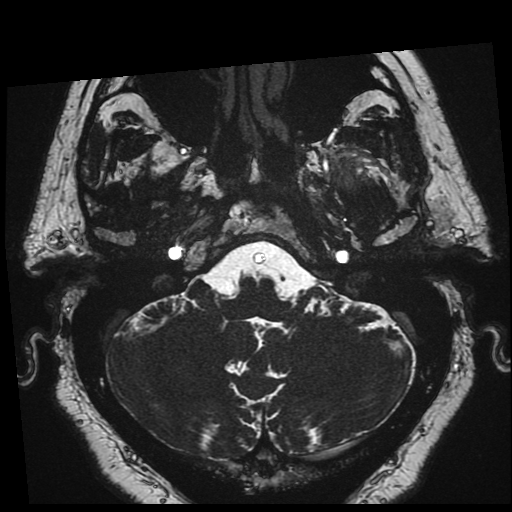
Axial MRI of the internal auditory canals at 1.5 T in a male patient, from routine clinical care. The patient's right is on the left of the image.
Heavily T2-weighted 3D FIESTA, slice 26 of 68 (counted upward, 0.5 mm apart).
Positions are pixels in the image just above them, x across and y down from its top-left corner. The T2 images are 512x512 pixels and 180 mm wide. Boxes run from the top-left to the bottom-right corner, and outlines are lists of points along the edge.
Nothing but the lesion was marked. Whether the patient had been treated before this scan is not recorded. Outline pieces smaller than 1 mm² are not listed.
Vestibular schwannoma on the left, box (x1=307 y1=288 x2=325 y2=298). Longest in-plane diameter 6.9 mm, perpendicular width 4.7 mm. This slice clips the lower edge of the tumor.
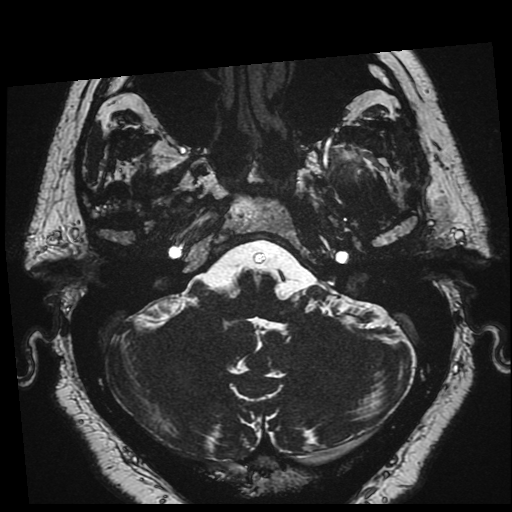
1 mm higher: slice 28/68.
The tumor on this image: outline (306,289), (306,295), (311,298), (320,299), (321,301), (325,301), (325,299), (329,296), (329,293), (327,293), (325,290), (323,290), (317,284), (314,284), (311,287), (308,287). Longest in-plane diameter 8.4 mm, perpendicular width 5.3 mm. Compared with the bright fluid it appears gray.
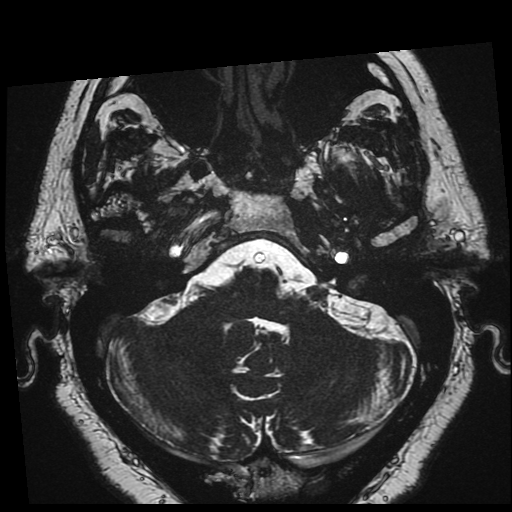
1 mm higher: slice 30/68.
The tumor on this image: outline (306,289), (307,296), (312,301), (315,301), (315,302), (322,301), (326,296), (329,296), (329,290), (319,288), (317,286), (310,286), (309,288). Longest in-plane diameter 8.4 mm, perpendicular width 5.5 mm.
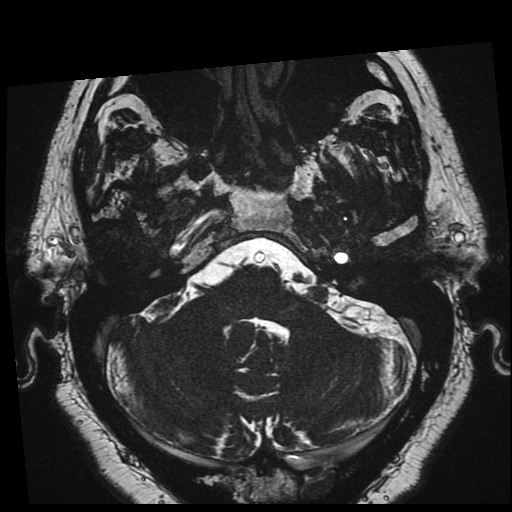
1 mm higher: slice 32/68.
The tumor on this image: outline (293,275), (294,281), (300,283), (307,282), (310,285), (309,296), (313,301), (320,302), (321,304), (325,304), (329,298), (329,292), (325,287), (311,286), (310,285), (312,280), (311,277), (304,279), (301,274). Longest in-plane diameter 15 mm, perpendicular width 6.4 mm.
These levels pass through the lower part of the tumor, which is 16 mm tall in all.